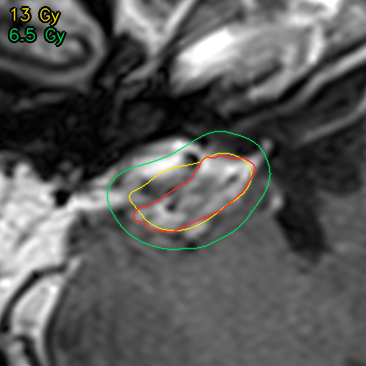
Radiosurgery plan review: outlines and dose lines on magnified axial MRI, field 50 mm wide, radiological orientation. 57-year-old male patient.
Contrast-enhanced T1-weighted, lower part of the target.
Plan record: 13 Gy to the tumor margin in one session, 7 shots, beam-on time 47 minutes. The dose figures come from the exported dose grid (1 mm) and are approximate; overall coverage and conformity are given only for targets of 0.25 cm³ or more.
A right acoustic neuroma (vestibular schwannoma) is outlined in red. The prescription dose of 13 Gy is drawn in yellow and the 6.5 Gy isodose in green. On this slice about 95% of the target is inside the prescription isodose.
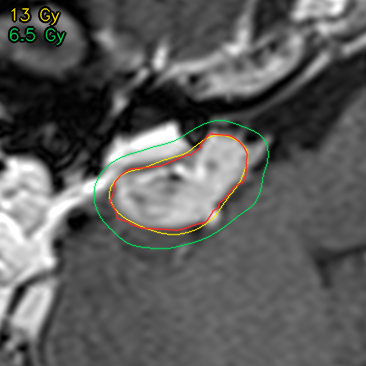
Contrast-enhanced T1-weighted, largest cross-section of the target.
On this slice about 98% of the target is inside the prescription isodose.
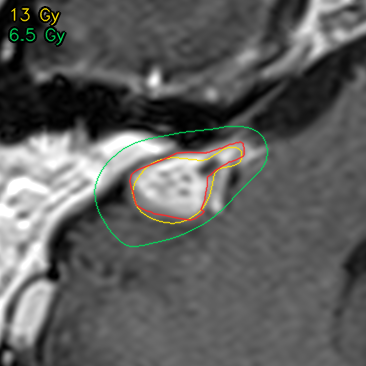
Contrast-enhanced T1-weighted, upper part of the target.
On this slice about 89% of the target is inside the prescription isodose.
The 13 Gy line is the 48% isodose (maximum about 27 Gy). It encloses 1.1 cm³ and covers about 94% of the 1.0 cm³ target, with selectivity near 0.88, a Paddick index near 0.82 and a gradient index near 2.6.